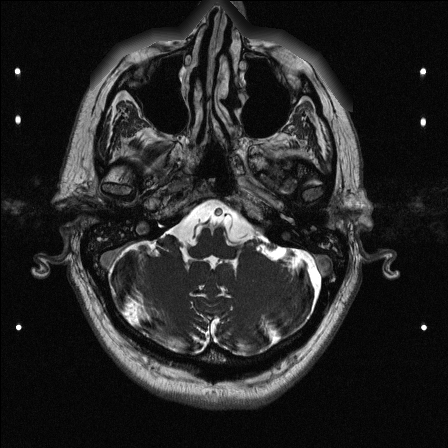
Axial MRI of the head at 1.5 T in a 63-year-old female patient, acquired for Gamma Knife radiosurgery planning. The patient's right is on the left of the image.
Heavily T2-weighted 3D CISS, slice 28 of 80 (counted upward, 1.5 mm apart).
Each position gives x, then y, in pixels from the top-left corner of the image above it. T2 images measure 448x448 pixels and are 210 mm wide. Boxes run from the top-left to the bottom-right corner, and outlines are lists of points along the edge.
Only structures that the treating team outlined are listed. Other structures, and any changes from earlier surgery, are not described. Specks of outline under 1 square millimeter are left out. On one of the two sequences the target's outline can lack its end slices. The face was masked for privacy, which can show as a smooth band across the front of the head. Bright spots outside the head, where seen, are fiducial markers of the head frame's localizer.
There is a left-sided acoustic neuroma (vestibular schwannoma), box [254, 225, 266, 234]. On this slice it is 5.7 mm along its longest axis and 3.7 mm across.
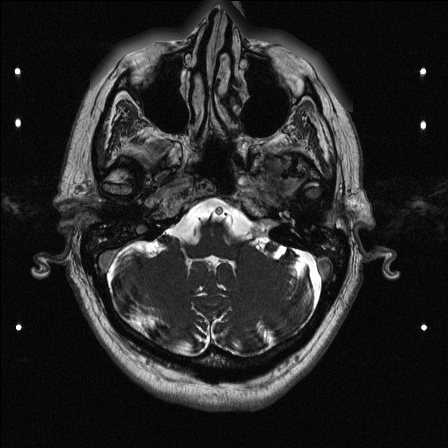
Heavily T2-weighted 3D CISS, one slice higher (29/80).
Schwannoma, box [250, 221, 274, 238]. On this slice it is 12 mm along its longest axis and 7.6 mm across.
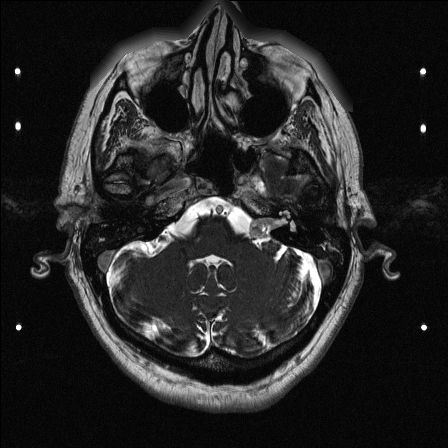
Heavily T2-weighted 3D CISS, one slice higher (30/80).
Schwannoma, box [249, 218, 278, 239]. On this slice it is 14 mm along its longest axis and 9.5 mm across.
These levels pass through the lower part of a left acoustic neuroma (vestibular schwannoma) that spans 10 mm from bottom to top.